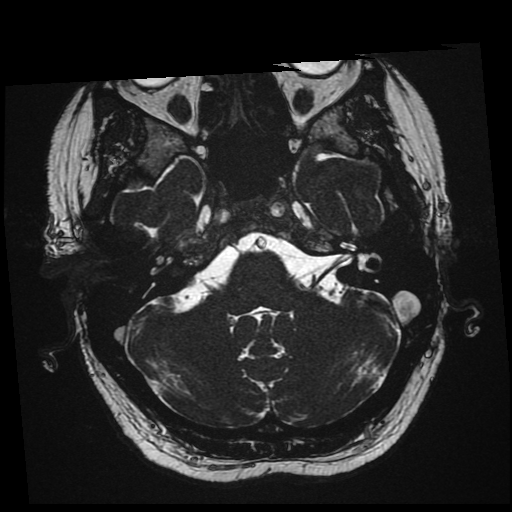
Routine clinical MRI of the inner ear region (axial, 1.5 T), woman; right side of the patient on the left.
FIESTA image, slice 29/64 from the bottom; slice spacing 0.5 mm.
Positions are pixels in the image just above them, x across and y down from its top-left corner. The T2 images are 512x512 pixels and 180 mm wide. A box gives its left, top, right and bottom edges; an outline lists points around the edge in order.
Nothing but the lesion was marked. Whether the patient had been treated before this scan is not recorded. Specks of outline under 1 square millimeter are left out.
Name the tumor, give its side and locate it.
On the patient's right side there is an acoustic neuroma (vestibular schwannoma): 2 parts, box {"x1": 170, "y1": 266, "x2": 187, "y2": 277}; box {"x1": 188, "y1": 277, "x2": 196, "y2": 286}. This slice clips the lower edge of the tumor.
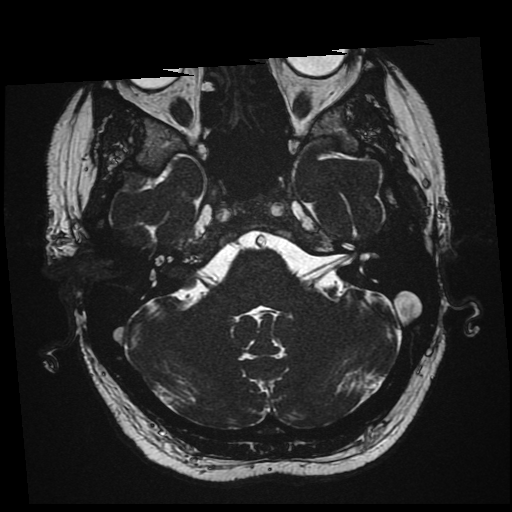
Slice 31 of 64.
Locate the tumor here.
Tumor: outline (165 268), (165 274), (168 277), (175 278), (183 286), (192 287), (195 284), (195 270), (193 268), (188 267), (188 266), (182 266), (182 265), (169 266), (169 267). Longest in-plane diameter 12 mm, perpendicular width 7.2 mm. Compared with the bright fluid it appears gray.
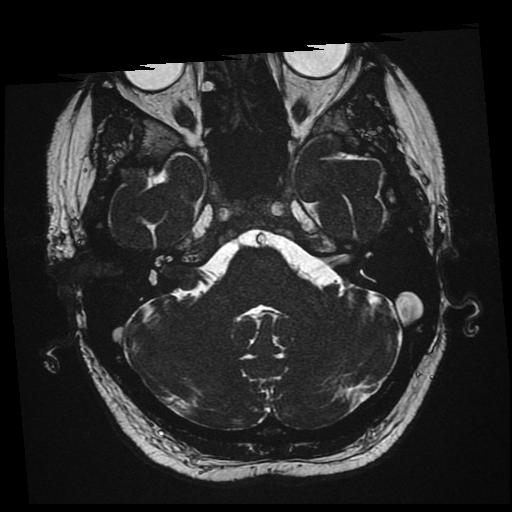
Slice 33 of 64.
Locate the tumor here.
Tumor: outline (163 269), (164 275), (170 278), (171 280), (173 280), (182 290), (192 290), (197 286), (197 283), (199 282), (199 274), (193 268), (185 267), (181 265), (167 265). Longest in-plane diameter 13 mm, perpendicular width 8.5 mm.
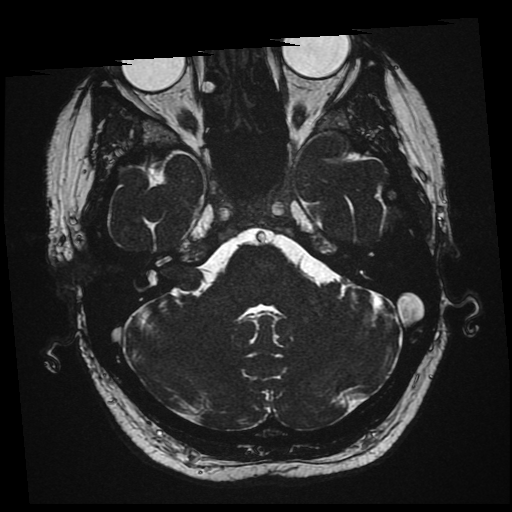
Slice 35 of 64.
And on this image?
Tumor: outline (161 271), (162 274), (165 274), (167 277), (171 278), (182 290), (193 291), (200 286), (200 283), (202 281), (202 272), (195 267), (175 265), (173 267), (164 268). Longest in-plane diameter 15 mm, perpendicular width 8.9 mm. Compared with the bright fluid it appears gray.
These levels pass through the lower part of a right acoustic neuroma (vestibular schwannoma) that spans 8.5 mm from bottom to top.